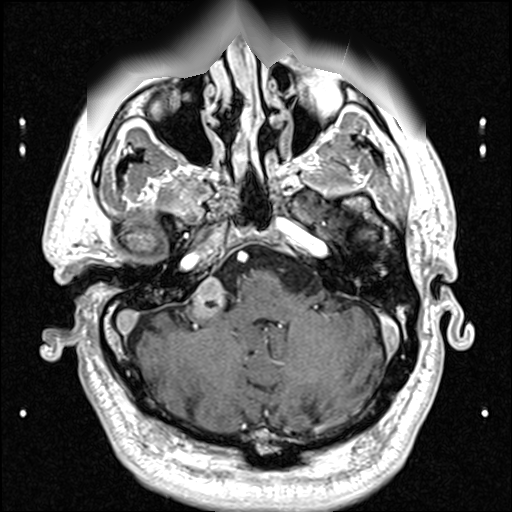
MRI through the posterior fossa, axial plane, 1.5 T. 67-year-old man; planning study for stereotactic radiosurgery. Anterior is up and the patient's left is on the viewer's right.
Slice 31 of 120, contrast-enhanced T1-weighted 3D gradient-echo (1.5 mm spacing, numbered from below).
FINDINGS:
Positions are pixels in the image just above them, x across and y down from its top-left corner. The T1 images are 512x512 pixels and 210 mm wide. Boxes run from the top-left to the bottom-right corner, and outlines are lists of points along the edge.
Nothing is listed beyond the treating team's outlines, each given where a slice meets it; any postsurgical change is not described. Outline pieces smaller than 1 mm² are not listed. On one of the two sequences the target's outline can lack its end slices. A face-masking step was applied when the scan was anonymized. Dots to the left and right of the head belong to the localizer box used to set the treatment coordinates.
Right vestibular schwannoma: outline (x=198, y=316), (x=195, y=311), (x=195, y=294), (x=203, y=282), (x=210, y=277), (x=215, y=279), (x=222, y=288), (x=223, y=306), (x=219, y=311), (x=215, y=312), (x=211, y=317), (x=204, y=317). It measures 17 x 12 mm on this slice (longest diameter and the width at right angles to it). It is bright after contrast.
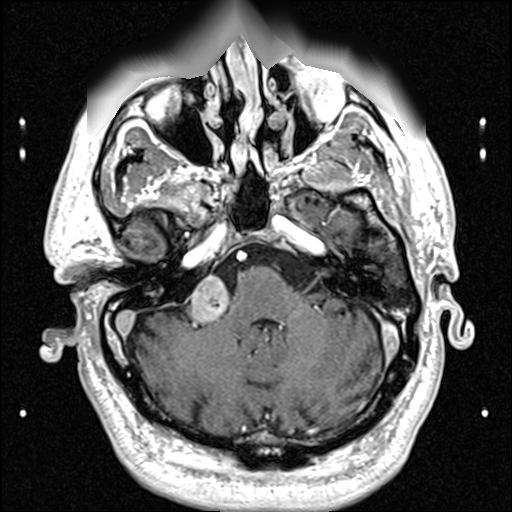
Slice 32 of 120, contrast-enhanced T1-weighted 3D gradient-echo.
Tumor: outline (x=193, y=317), (x=193, y=294), (x=199, y=284), (x=210, y=275), (x=219, y=279), (x=224, y=285), (x=228, y=297), (x=225, y=311), (x=216, y=320), (x=211, y=321), (x=201, y=322). It measures 20 x 15 mm on this slice (longest diameter and the width at right angles to it).
Summary:
These levels pass through the lower part of a right vestibular schwannoma that spans 22 mm from bottom to top.